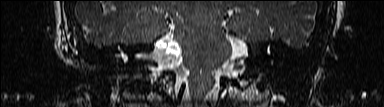
Coronal reformats of a 1.5 T MRI of the head in a 54-year-old female patient, acquired in the axial plane for Gamma Knife radiosurgery planning. The head is up and the patient's right is on the left of the image.
High-resolution T2-weighted, coronal plane 1 of 3, front to back.
FINDINGS:
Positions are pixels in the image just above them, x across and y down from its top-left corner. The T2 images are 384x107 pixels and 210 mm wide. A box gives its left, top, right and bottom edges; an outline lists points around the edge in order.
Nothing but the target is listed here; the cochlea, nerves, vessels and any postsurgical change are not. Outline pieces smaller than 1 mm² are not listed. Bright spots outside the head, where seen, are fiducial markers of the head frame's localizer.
Right vestibular schwannoma (acoustic neuroma): box left=140, top=39, right=182, bottom=69. It measures 23 mm from side to side and 16 mm from top to bottom in this plane.
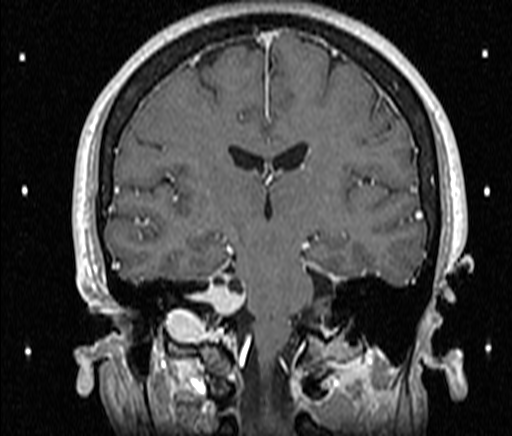
Post-gadolinium T1-weighted, same coronal plane.
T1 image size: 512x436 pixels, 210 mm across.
Tumor: box left=190, top=273, right=246, bottom=314. It measures 23 mm from side to side and 17 mm from top to bottom in this plane. It enhances unevenly, with darker areas inside.
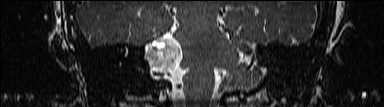
High-resolution T2-weighted, coronal plane 2 of 3, front to back.
Tumor: box left=146, top=36, right=182, bottom=73. It measures 20 mm from side to side and 20 mm from top to bottom in this plane.
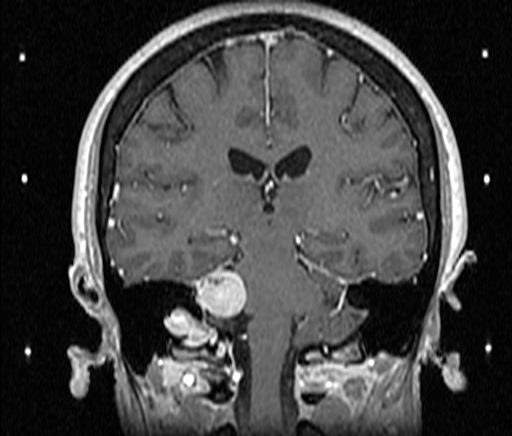
Post-gadolinium T1-weighted, same coronal plane.
Tumor: box left=199, top=269, right=247, bottom=318. It measures 20 mm from side to side and 20 mm from top to bottom in this plane. It enhances and is brighter than brain.
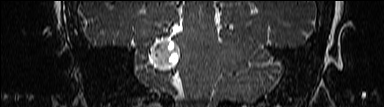
High-resolution T2-weighted, coronal plane 3 of 3, front to back.
Tumor: box left=150, top=39, right=180, bottom=71. It measures 16 mm from side to side and 18 mm from top to bottom in this plane.
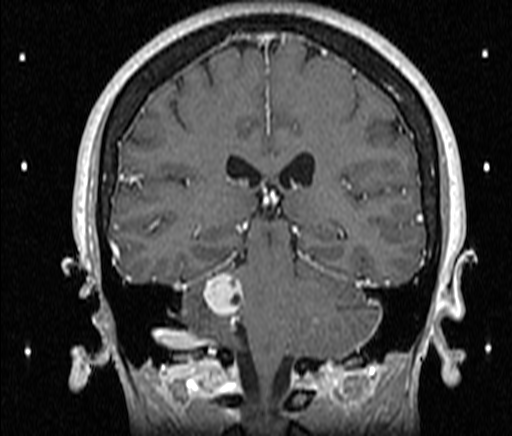
Post-gadolinium T1-weighted, same coronal plane.
Tumor: box left=204, top=273, right=244, bottom=315. It measures 16 mm from side to side and 17 mm from top to bottom in this plane.
Summary:
From the outlines on all axial T1 slices, the tumor spans 24 mm from side to side, 20 mm from front to back and 21 mm from bottom to top; its volume is 4.0 cm³.